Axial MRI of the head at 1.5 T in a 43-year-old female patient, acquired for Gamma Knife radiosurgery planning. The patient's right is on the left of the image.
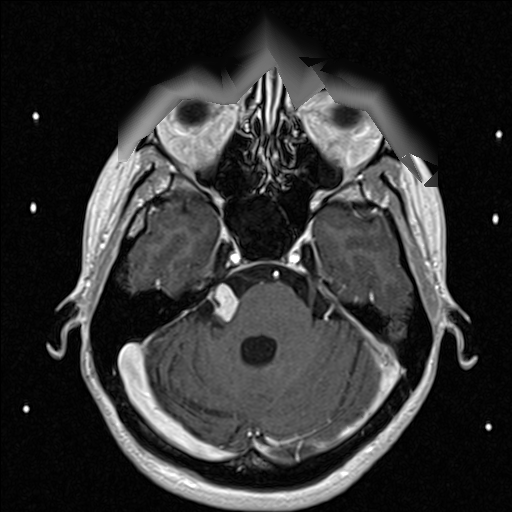
Contrast-enhanced T1-weighted, slice 39 of 120 (counted upward, 1.5 mm apart).
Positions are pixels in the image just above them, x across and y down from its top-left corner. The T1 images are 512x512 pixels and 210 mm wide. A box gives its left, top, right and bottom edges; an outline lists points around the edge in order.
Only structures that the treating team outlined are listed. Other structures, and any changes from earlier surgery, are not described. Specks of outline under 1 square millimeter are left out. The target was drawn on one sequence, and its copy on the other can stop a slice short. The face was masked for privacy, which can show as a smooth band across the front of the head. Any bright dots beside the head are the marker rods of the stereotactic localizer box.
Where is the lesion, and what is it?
Acoustic neuroma (vestibular schwannoma) on the right, outline (x=229, y=322), (x=225, y=321), (x=216, y=313), (x=216, y=305), (x=213, y=301), (x=207, y=297), (x=212, y=290), (x=222, y=284), (x=227, y=285), (x=230, y=288), (x=239, y=301), (x=235, y=313). It measures 16 x 13 mm on this slice (longest diameter and the width at right angles to it). It is bright after contrast.
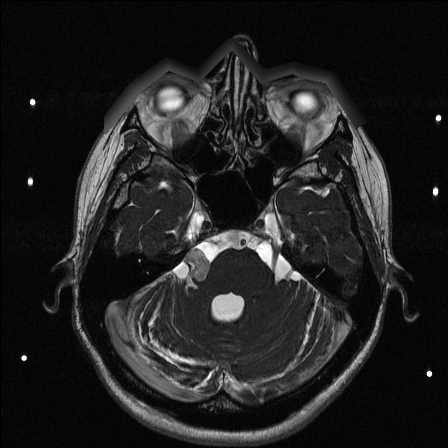
Heavily T2-weighted 3D CISS image at about the same level (slice 30 of 80).
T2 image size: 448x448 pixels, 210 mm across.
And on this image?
Schwannoma, outline (x=202, y=281), (x=198, y=281), (x=191, y=274), (x=190, y=267), (x=188, y=264), (x=183, y=261), (x=187, y=254), (x=195, y=249), (x=200, y=250), (x=203, y=252), (x=210, y=264), (x=208, y=273). It measures 16 x 12 mm on this slice (longest diameter and the width at right angles to it). Compared with the bright fluid it appears gray.
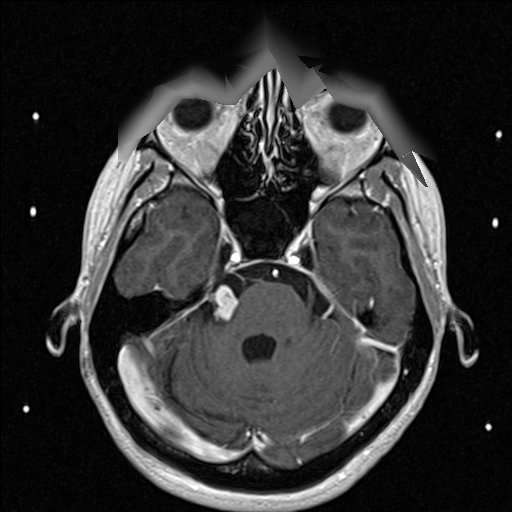
Slice 40 of 120, contrast-enhanced T1-weighted.
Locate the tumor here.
Schwannoma, outline (x=208, y=298), (x=212, y=294), (x=217, y=291), (x=221, y=285), (x=227, y=286), (x=231, y=289), (x=238, y=301), (x=238, y=304), (x=229, y=320), (x=225, y=320), (x=220, y=317), (x=217, y=313), (x=218, y=305), (x=211, y=302). It measures 15 x 12 mm on this slice (longest diameter and the width at right angles to it).
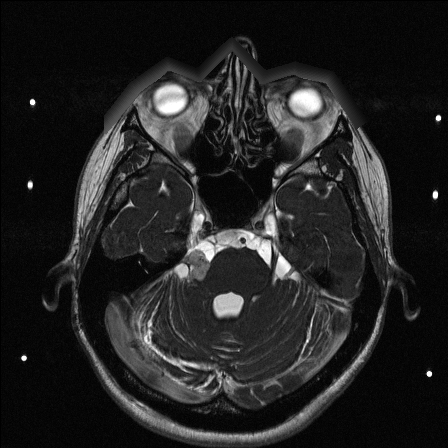
Heavily T2-weighted 3D CISS image at about the same level (slice 31 of 80).
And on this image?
Schwannoma, outline (x=202, y=280), (x=198, y=280), (x=194, y=278), (x=191, y=274), (x=192, y=267), (x=186, y=264), (x=184, y=261), (x=187, y=257), (x=192, y=254), (x=195, y=250), (x=202, y=251), (x=210, y=264). It measures 15 x 12 mm on this slice (longest diameter and the width at right angles to it). Compared with the bright fluid it appears gray.
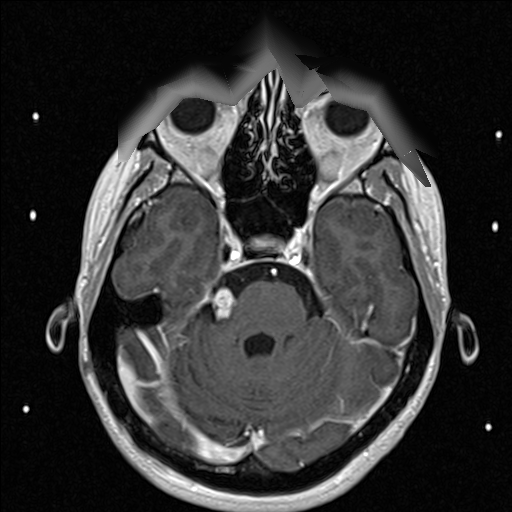
Slice 41 of 120, contrast-enhanced T1-weighted.
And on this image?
Schwannoma, outline (x=218, y=318), (x=214, y=312), (x=215, y=307), (x=213, y=304), (x=208, y=299), (x=210, y=295), (x=220, y=289), (x=227, y=289), (x=231, y=293), (x=235, y=301), (x=231, y=307), (x=230, y=314), (x=228, y=318). It measures 13 x 11 mm on this slice (longest diameter and the width at right angles to it).
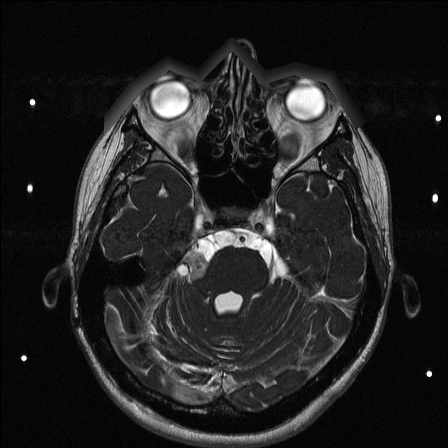
Heavily T2-weighted 3D CISS image at about the same level (slice 32 of 80).
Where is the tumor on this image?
Schwannoma, outline (x=208, y=264), (x=204, y=269), (x=201, y=278), (x=192, y=279), (x=189, y=273), (x=190, y=269), (x=189, y=266), (x=183, y=262), (x=186, y=259), (x=196, y=252), (x=201, y=253). It measures 13 x 11 mm on this slice (longest diameter and the width at right angles to it).
Largest axial size 16 x 13 mm, craniocaudal extent 16 mm, volume 1.1 cm³ (from the T1 outlines on all slices).